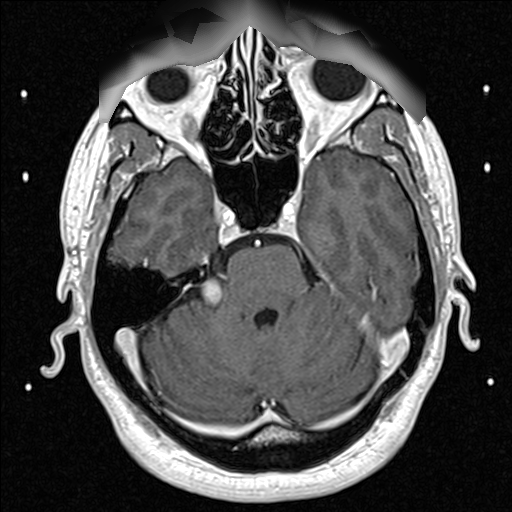
40-year-old male patient. Axial 1.5 T MRI through the skull base and posterior fossa, done to plan Gamma Knife treatment; right side of the patient on the left.
Slice 45 of 120, T1-weighted with contrast (1.5 mm spacing, numbered from below).
Findings:
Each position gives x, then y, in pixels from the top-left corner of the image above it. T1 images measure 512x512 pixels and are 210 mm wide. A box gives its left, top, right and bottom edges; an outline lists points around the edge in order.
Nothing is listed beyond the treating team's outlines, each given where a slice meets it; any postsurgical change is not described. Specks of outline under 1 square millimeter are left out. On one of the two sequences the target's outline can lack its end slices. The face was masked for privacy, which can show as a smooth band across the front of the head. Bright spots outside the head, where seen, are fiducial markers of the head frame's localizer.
Vestibular schwannoma (acoustic neuroma) on the right, outline (207, 281), (210, 280), (216, 281), (221, 290), (221, 297), (219, 302), (216, 304), (206, 300), (204, 294), (204, 286). On this slice it is 10 mm along its longest axis and 7.6 mm across. The lesion enhances fairly homogeneously.
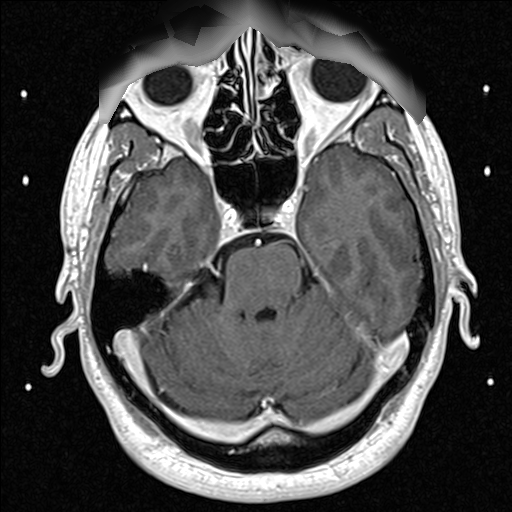
Next slice up, T1-weighted with contrast (46 of 120).
Tumor: box [209, 287, 218, 296]. On this slice it is 3.7 mm along its longest axis and 3.5 mm across. The tumor's outline ends on this slice.
Summary:
These levels pass through the upper part of a right vestibular schwannoma (acoustic neuroma) that spans 16 mm from bottom to top.